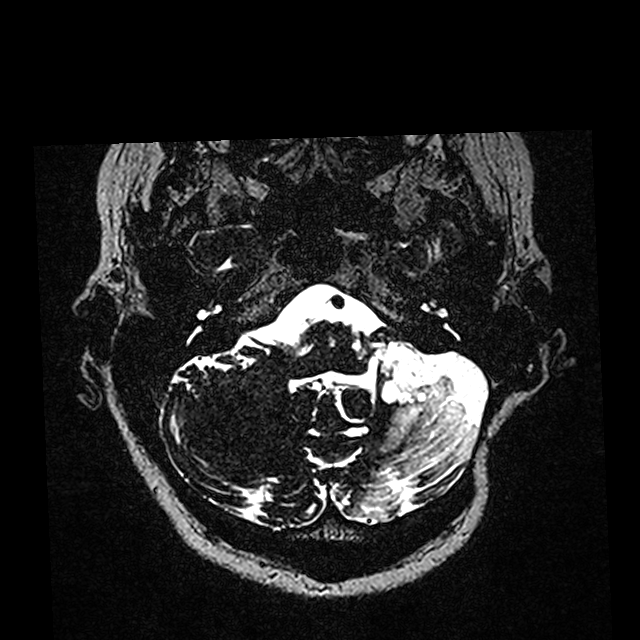
Axial 1.5 T MRI through the temporal bones and posterior fossa of a female patient; standard radiological display.
Heavily T2-weighted, slice 52 of 80 (counted upward, 0.6 mm apart).
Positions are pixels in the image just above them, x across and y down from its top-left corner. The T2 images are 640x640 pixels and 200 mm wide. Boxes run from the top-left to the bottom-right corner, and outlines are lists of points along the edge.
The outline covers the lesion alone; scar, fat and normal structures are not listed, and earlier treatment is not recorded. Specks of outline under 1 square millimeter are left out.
Left vestibular schwannoma (acoustic neuroma): outline (x=371, y=335), (x=371, y=341), (x=375, y=341), (x=378, y=343), (x=398, y=343), (x=398, y=342), (x=405, y=341), (x=405, y=336), (x=403, y=336), (x=400, y=332), (x=398, y=332), (x=397, y=330), (x=395, y=330), (x=391, y=327), (x=380, y=327), (x=376, y=332), (x=374, y=332). Longest in-plane diameter 11 mm, perpendicular width 5.6 mm. It is darker than the cerebrospinal fluid.
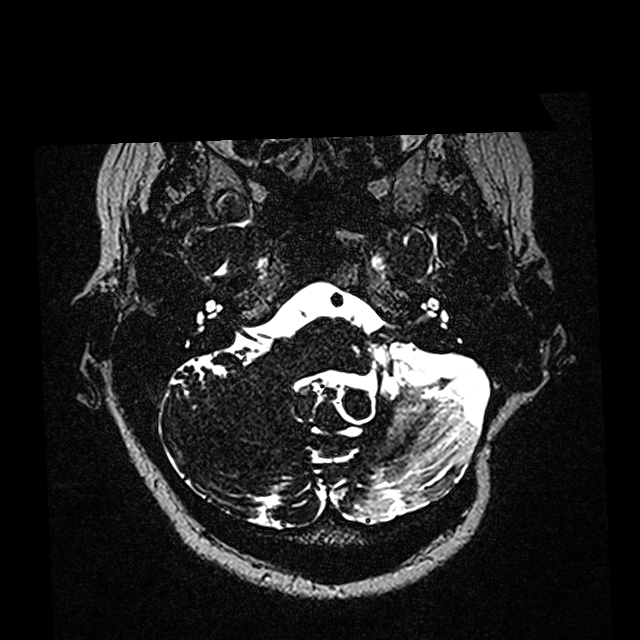
1.2 mm higher: slice 54/80.
The tumor on this image: outline (x=370, y=340), (x=373, y=343), (x=408, y=342), (x=411, y=339), (x=411, y=333), (x=410, y=333), (x=410, y=331), (x=407, y=331), (x=405, y=329), (x=400, y=329), (x=400, y=328), (x=396, y=328), (x=396, y=329), (x=382, y=328), (x=377, y=331), (x=374, y=331), (x=371, y=334). Longest in-plane diameter 13 mm, perpendicular width 5.6 mm. Compared with the bright fluid it appears gray.
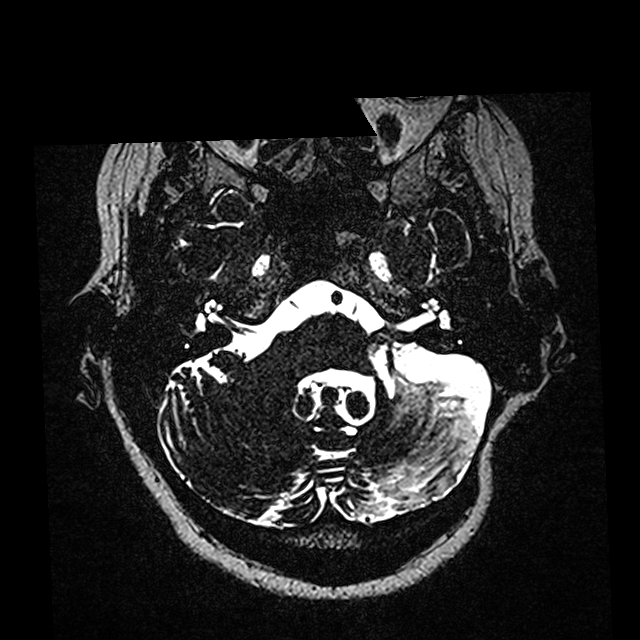
1.2 mm higher: slice 56/80.
The tumor on this image: outline (x=369, y=336), (x=369, y=338), (x=374, y=343), (x=377, y=344), (x=385, y=344), (x=388, y=342), (x=405, y=344), (x=415, y=341), (x=414, y=335), (x=396, y=331), (x=391, y=325), (x=374, y=331). Longest in-plane diameter 14 mm, perpendicular width 6.3 mm.
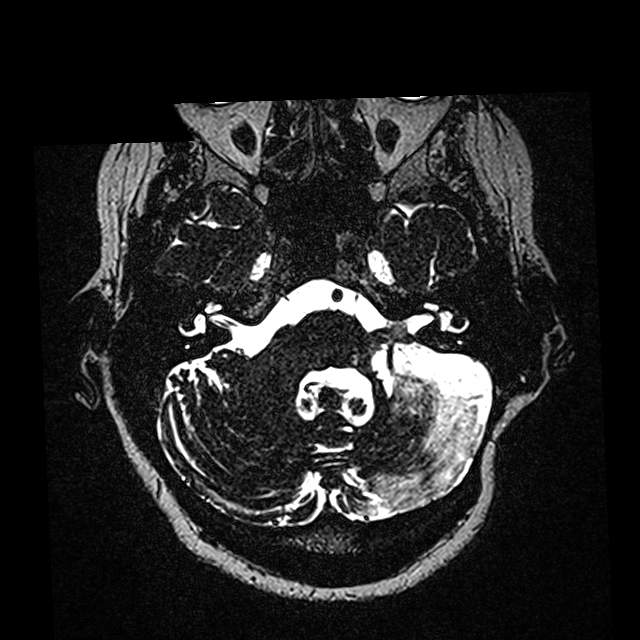
1.2 mm higher: slice 58/80.
The tumor on this image: outline (x=372, y=332), (x=372, y=336), (x=374, y=337), (x=374, y=339), (x=379, y=342), (x=384, y=342), (x=389, y=339), (x=392, y=339), (x=399, y=343), (x=411, y=343), (x=412, y=341), (x=414, y=341), (x=413, y=336), (x=409, y=335), (x=406, y=326), (x=400, y=323), (x=391, y=322), (x=388, y=326), (x=375, y=329). Longest in-plane diameter 13 mm, perpendicular width 7.1 mm.
These levels pass through the middle part of a left vestibular schwannoma (acoustic neuroma) that spans 22 mm from bottom to top.